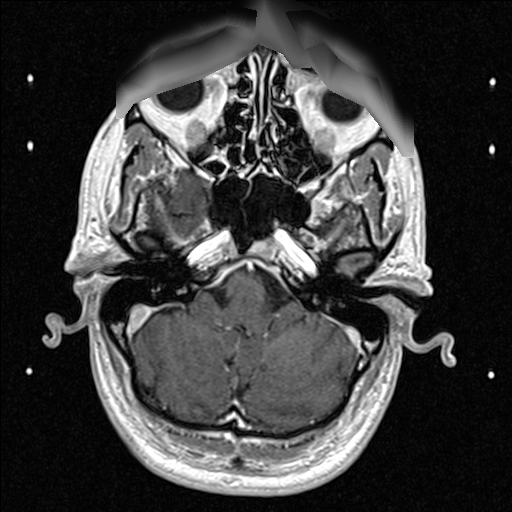
62-year-old male patient. Axial 1.5 T MRI through the skull base and posterior fossa, done to plan Gamma Knife treatment; right side of the patient on the left.
Post-gadolinium T1-weighted image, slice 37/120 from the bottom; slice spacing 1.5 mm.
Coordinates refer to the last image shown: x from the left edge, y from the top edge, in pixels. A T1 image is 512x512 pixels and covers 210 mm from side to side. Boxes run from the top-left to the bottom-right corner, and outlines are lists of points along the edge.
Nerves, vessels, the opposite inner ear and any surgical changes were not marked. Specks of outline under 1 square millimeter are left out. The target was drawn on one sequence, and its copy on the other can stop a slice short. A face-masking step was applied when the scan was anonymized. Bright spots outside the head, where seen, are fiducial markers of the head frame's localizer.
Vestibular schwannoma on the left, box x1=282, y1=296, x2=287, y2=301. Longest in-plane diameter 1.9 mm, perpendicular width 1.7 mm. This is the lowest slice with a tumor outline.
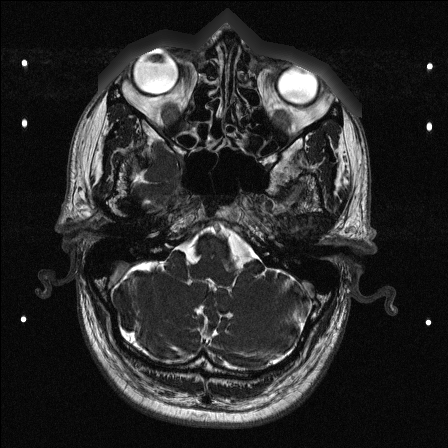
The matching thin-slice T2-weighted CISS slice (34 of 80).
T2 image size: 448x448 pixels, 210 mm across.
The tumor on this image: box x1=242, y1=248, x2=251, y2=262. Longest in-plane diameter 6.5 mm, perpendicular width 4.2 mm.
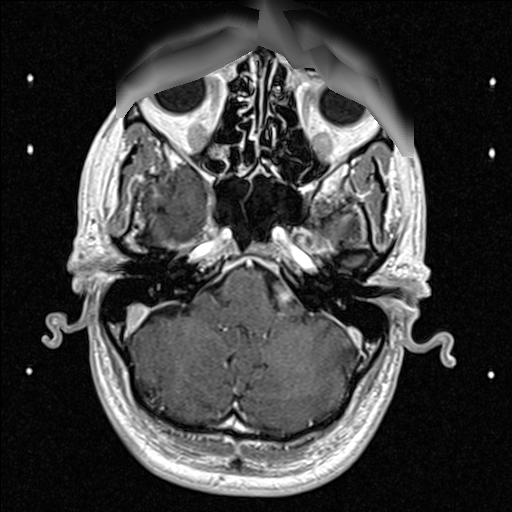
Next slice up, post-gadolinium T1-weighted (38 of 120).
The tumor on this image: outline (x=286, y=312), (x=282, y=312), (x=278, y=309), (x=273, y=295), (x=272, y=285), (x=273, y=282), (x=277, y=280), (x=284, y=285), (x=291, y=294), (x=294, y=306). Longest in-plane diameter 14 mm, perpendicular width 7.4 mm. A large part of the lesion stays dark after contrast.
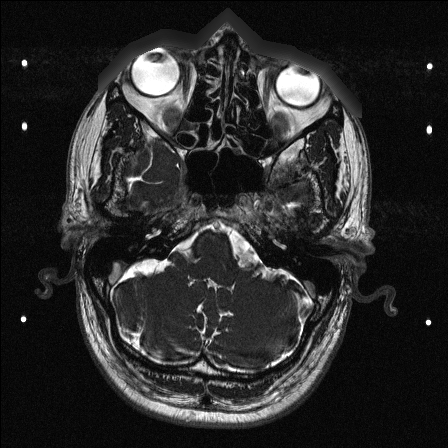
The matching thin-slice T2-weighted CISS slice (35 of 80).
The tumor on this image: outline (x=248, y=268), (x=244, y=268), (x=240, y=264), (x=237, y=254), (x=236, y=243), (x=240, y=239), (x=247, y=243), (x=253, y=249), (x=256, y=254), (x=255, y=263). Longest in-plane diameter 14 mm, perpendicular width 8.5 mm.
These levels pass through the lower part of the tumor, which is 20 mm tall in all.